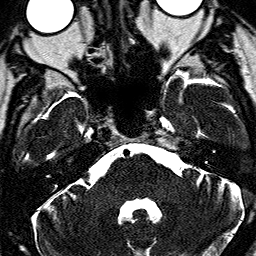
Routine clinical MRI of the inner ear region (axial, 1.5 T), man; right side of the patient on the left.
Heavily T2-weighted, slice 18 of 25 (counted upward, 0.7 mm apart).
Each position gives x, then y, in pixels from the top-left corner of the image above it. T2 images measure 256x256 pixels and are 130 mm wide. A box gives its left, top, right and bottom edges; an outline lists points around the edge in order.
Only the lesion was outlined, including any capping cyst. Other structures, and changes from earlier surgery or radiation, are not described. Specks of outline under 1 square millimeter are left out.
There is a right-sided vestibular schwannoma, box {"x1": 82, "y1": 172, "x2": 89, "y2": 180}. Longest in-plane diameter 4.7 mm, perpendicular width 4.1 mm.
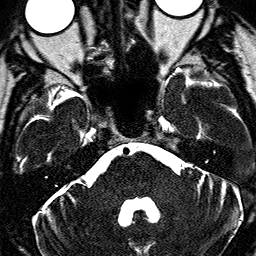
Slice 20 of 25.
Schwannoma, box {"x1": 83, "y1": 173, "x2": 90, "y2": 180}. Longest in-plane diameter 3.8 mm, perpendicular width 3.6 mm. This is the highest slice with a tumor outline.
These levels pass through the upper part of the tumor, which is 7 mm tall in all.